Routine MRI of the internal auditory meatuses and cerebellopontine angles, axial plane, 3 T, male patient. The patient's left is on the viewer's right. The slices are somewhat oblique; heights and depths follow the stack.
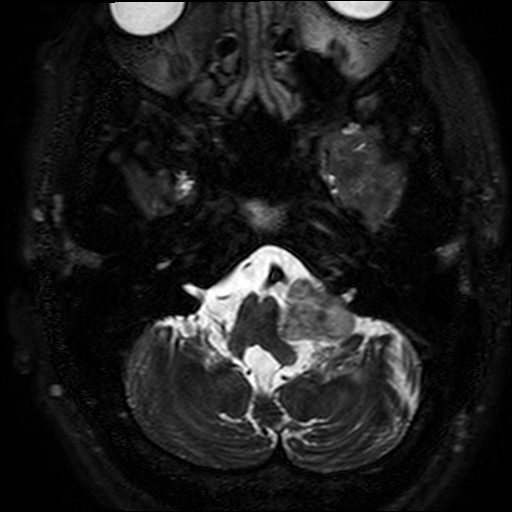
Thin-slice T2-weighted image, slice 17/60 from the bottom; slice spacing 0.8 mm.
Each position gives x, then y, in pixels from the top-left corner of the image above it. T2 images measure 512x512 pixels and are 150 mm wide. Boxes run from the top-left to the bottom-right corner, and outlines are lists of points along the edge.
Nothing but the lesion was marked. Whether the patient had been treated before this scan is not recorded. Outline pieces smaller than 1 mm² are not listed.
There is a left-sided vestibular schwannoma, outline [292, 283], [283, 303], [283, 336], [298, 342], [326, 343], [338, 340], [349, 332], [354, 318], [342, 300], [321, 293], [308, 278], [297, 278]. On this slice it is 22 mm along its longest axis and 19 mm across. It is darker than the cerebrospinal fluid.
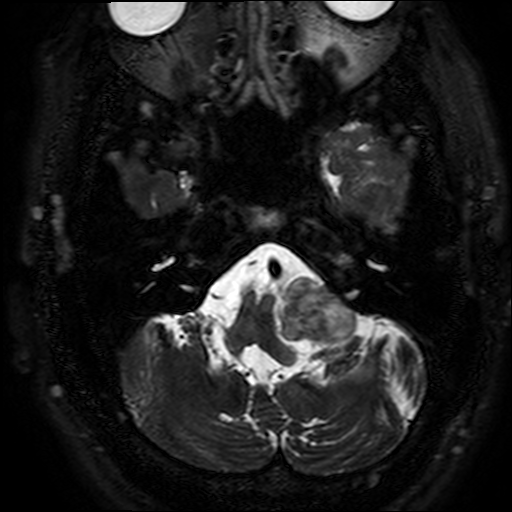
1.5 mm higher: slice 19/60.
Schwannoma, outline [291, 280], [290, 287], [282, 298], [283, 338], [287, 341], [312, 341], [331, 349], [339, 349], [346, 344], [356, 327], [356, 313], [313, 279], [299, 277]. On this slice it is 25 mm along its longest axis and 21 mm across. Compared with the bright fluid it appears gray.
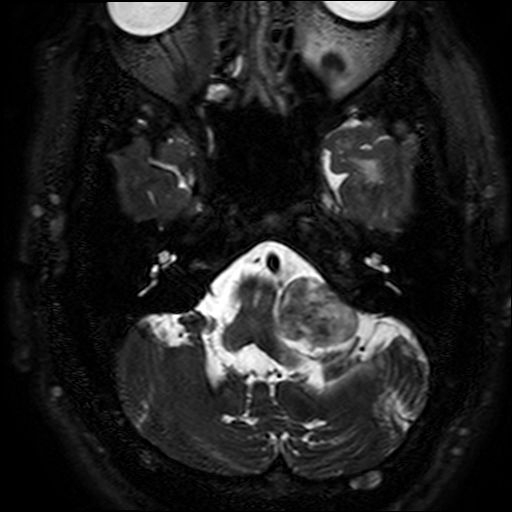
1.5 mm higher: slice 21/60.
Schwannoma, outline [293, 281], [277, 303], [277, 323], [285, 338], [301, 340], [323, 349], [346, 344], [355, 336], [357, 314], [354, 310], [342, 304], [314, 276], [308, 275]. On this slice it is 25 mm along its longest axis and 20 mm across.
These levels pass through the lower part of a left vestibular schwannoma that spans 33 mm from bottom to top.